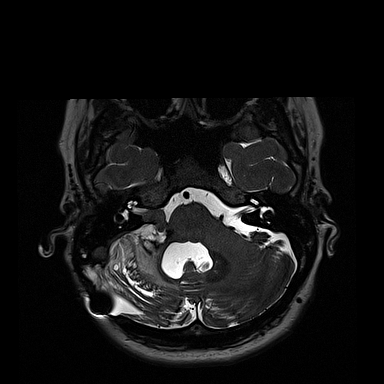
Routine clinical MRI of the inner ear region (axial, 3 T), female patient; right side of the patient on the left.
Slice 29 of 60, T2-weighted 3D SPACE (0.5 mm spacing, numbered from below).
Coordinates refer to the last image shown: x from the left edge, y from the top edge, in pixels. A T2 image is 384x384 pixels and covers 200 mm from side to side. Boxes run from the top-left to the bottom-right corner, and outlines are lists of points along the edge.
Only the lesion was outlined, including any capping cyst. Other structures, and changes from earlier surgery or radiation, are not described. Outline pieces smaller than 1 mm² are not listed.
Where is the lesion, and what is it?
There is a right-sided vestibular schwannoma, outline (x=142, y=213), (x=142, y=219), (x=144, y=222), (x=149, y=223), (x=149, y=224), (x=153, y=224), (x=155, y=226), (x=156, y=230), (x=160, y=233), (x=165, y=230), (x=166, y=217), (x=165, y=217), (x=165, y=213), (x=163, y=210), (x=148, y=210), (x=148, y=211), (x=145, y=211). On this slice it is 15 mm along its longest axis and 11 mm across. Compared with the bright fluid it appears gray.
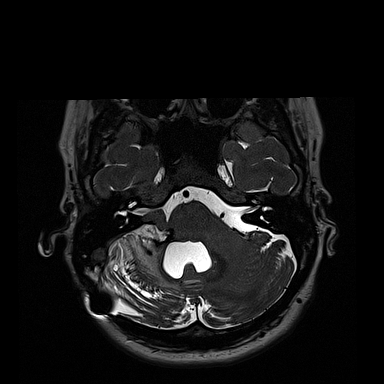
Slice 31 of 60, 1 mm higher.
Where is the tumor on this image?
The tumor on this image: outline (x=142, y=217), (x=142, y=222), (x=147, y=223), (x=147, y=224), (x=155, y=225), (x=155, y=227), (x=157, y=227), (x=158, y=230), (x=161, y=232), (x=164, y=232), (x=167, y=229), (x=165, y=213), (x=161, y=209), (x=149, y=212). On this slice it is 14 mm along its longest axis and 11 mm across. Its signal is lower than that of CSF on this sequence.
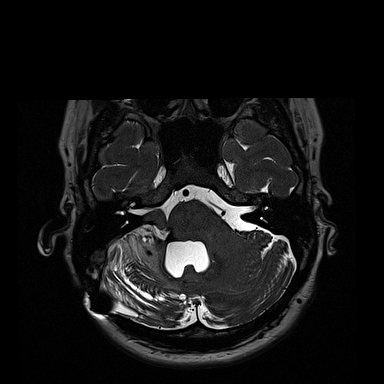
Slice 33 of 60, 1 mm higher.
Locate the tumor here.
The tumor on this image: outline (x=142, y=216), (x=142, y=222), (x=144, y=222), (x=145, y=224), (x=156, y=225), (x=158, y=230), (x=160, y=230), (x=160, y=231), (x=164, y=231), (x=167, y=226), (x=166, y=216), (x=161, y=209), (x=151, y=211), (x=151, y=212), (x=146, y=213), (x=145, y=215). On this slice it is 14 mm along its longest axis and 11 mm across. Compared with the bright fluid it appears gray.
Right vestibular schwannoma, 15 x 11 mm at its widest on T2, 20 mm craniocaudally; volume 0.96 cm³.